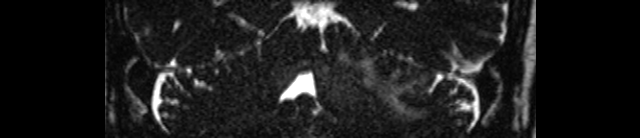
Routine clinical MRI of the inner ear region (coronal, 1.5 T), man; right side of the patient on the left. These are multiplanar reformats.
Slice 96 of 100, heavily T2-weighted (0.4 mm spacing, numbered from anterior to posterior).
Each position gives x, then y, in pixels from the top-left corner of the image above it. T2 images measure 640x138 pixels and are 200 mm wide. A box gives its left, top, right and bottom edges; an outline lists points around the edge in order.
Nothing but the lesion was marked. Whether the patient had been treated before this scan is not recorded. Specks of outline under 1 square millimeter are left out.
On the patient's left side there is a vestibular schwannoma: outline (391,77), (375,77), (373,79), (363,79), (361,81), (358,81), (357,86), (360,89), (364,90), (364,92), (381,92), (381,90), (383,90), (383,89), (391,88), (391,85), (390,85). On this slice it is 11 mm along its longest axis and 5.3 mm across.
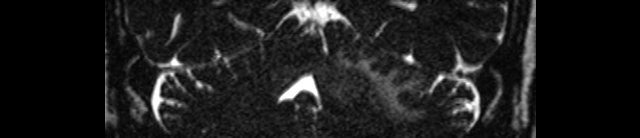
Slice 99 of 100, 1.2 mm further back.
The tumor on this image: box (x1=366 y1=85 x2=382 y2=86). On this slice it is 5 mm along its longest axis and 0.5 mm across. This slice clips the back edge of the tumor.
These levels pass through the back part of the tumor, which measures 34 mm from front to back in all.